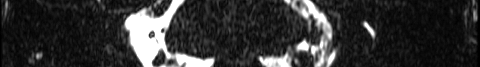
Routine clinical MRI of the inner ear region (coronal, 3 T), man; right side of the patient on the left.
Thin-slice T2-weighted, slice 72 of 85 (counted from the front, 0.3 mm apart).
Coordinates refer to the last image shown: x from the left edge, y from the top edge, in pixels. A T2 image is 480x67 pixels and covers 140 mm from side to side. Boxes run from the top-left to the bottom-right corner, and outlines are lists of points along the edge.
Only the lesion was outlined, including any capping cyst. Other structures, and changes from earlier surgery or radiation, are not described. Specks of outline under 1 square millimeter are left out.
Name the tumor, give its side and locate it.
On the patient's left side there is a vestibular schwannoma (acoustic neuroma): 2 parts, box {"x1": 305, "y1": 23, "x2": 322, "y2": 45}; box {"x1": 321, "y1": 10, "x2": 341, "y2": 18}.
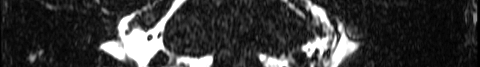
1.2 mm further back: slice 76/85.
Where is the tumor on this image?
Schwannoma, 2 parts, box {"x1": 309, "y1": 28, "x2": 323, "y2": 41}; box {"x1": 330, "y1": 11, "x2": 341, "y2": 17}.
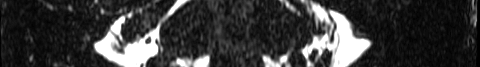
1.2 mm further back: slice 80/85.
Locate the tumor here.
Schwannoma, box {"x1": 313, "y1": 30, "x2": 321, "y2": 33}. It measures 2.4 x 1.6 mm on this slice (longest diameter and the width at right angles to it).
These levels pass through the back part of a left vestibular schwannoma (acoustic neuroma) that spans 14 mm from front to back.